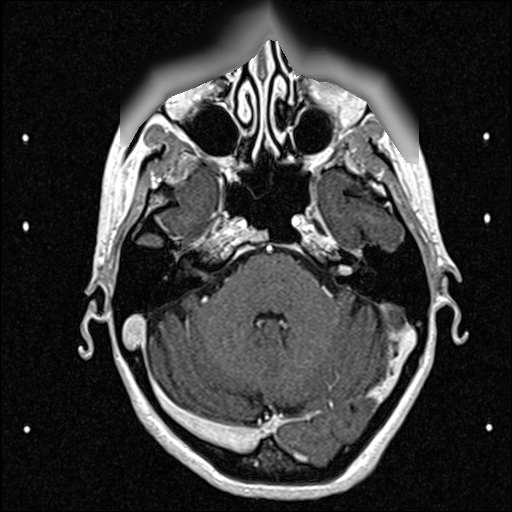
MRI through the posterior fossa, axial plane, 1.5 T. 54-year-old female patient; planning study for stereotactic radiosurgery. Anterior is up and the patient's left is on the viewer's right.
Contrast-enhanced T1-weighted 3D gradient-echo, slice 43 of 160 (counted upward, 1 mm apart).
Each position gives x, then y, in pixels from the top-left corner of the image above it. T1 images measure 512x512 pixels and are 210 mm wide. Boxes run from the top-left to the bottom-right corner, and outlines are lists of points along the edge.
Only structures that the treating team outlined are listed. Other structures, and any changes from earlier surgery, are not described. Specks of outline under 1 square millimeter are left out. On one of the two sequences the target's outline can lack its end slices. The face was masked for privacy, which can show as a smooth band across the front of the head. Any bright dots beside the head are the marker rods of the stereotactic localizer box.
Left vestibular schwannoma: box {"left": 338, "top": 265, "right": 352, "bottom": 275}. On this slice it is 5.7 mm along its longest axis and 4.2 mm across. The lesion enhances.
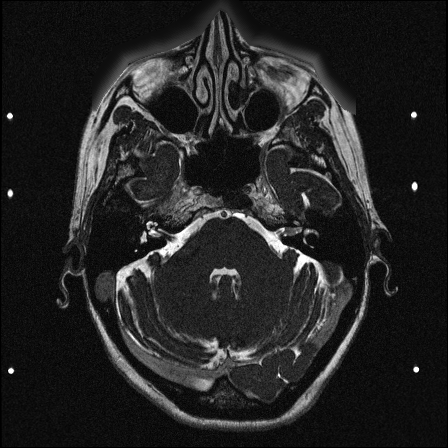
Nearly the same level, heavily T2-weighted 3D CISS, slice 41/80.
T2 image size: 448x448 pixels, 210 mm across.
Schwannoma, box {"left": 284, "top": 227, "right": 296, "bottom": 236}. On this slice it is 5.7 mm along its longest axis and 4.2 mm across.
The left cochlea: box {"left": 294, "top": 221, "right": 299, "bottom": 225}.
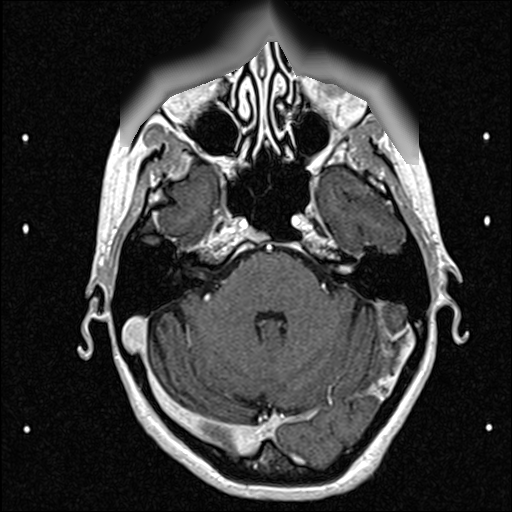
Slice 44 of 160, contrast-enhanced T1-weighted 3D gradient-echo.
Schwannoma, box {"left": 339, "top": 266, "right": 352, "bottom": 273}. On this slice it is 5.3 mm along its longest axis and 3.4 mm across.
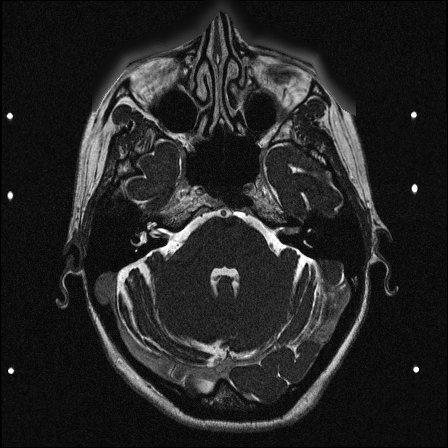
Nearly the same level, heavily T2-weighted 3D CISS, slice 42/80.
Schwannoma, box {"left": 284, "top": 228, "right": 296, "bottom": 234}. On this slice it is 5.3 mm along its longest axis and 3.4 mm across.
These levels pass through the upper part of the tumor, which is 6 mm tall in all.
The shortest distance from the tumor to the cochlea, over all slices, is 1.3 mm.